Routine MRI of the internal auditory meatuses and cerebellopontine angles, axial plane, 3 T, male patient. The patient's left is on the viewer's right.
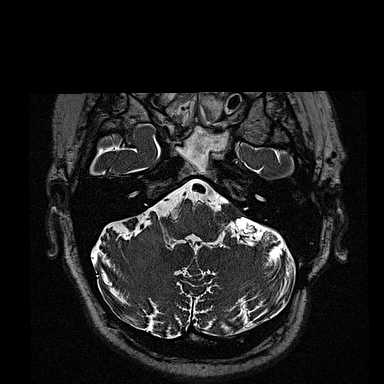
Heavily T2-weighted image, slice 21/60 from the bottom; slice spacing 0.5 mm.
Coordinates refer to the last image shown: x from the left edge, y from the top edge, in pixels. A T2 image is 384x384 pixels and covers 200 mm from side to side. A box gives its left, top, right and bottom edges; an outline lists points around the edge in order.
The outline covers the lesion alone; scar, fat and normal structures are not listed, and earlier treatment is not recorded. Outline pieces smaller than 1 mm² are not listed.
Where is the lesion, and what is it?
Vestibular schwannoma (acoustic neuroma) on the left, box [217, 204, 242, 223]. Longest in-plane diameter 14 mm, perpendicular width 9.9 mm. Compared with the bright fluid it appears gray.
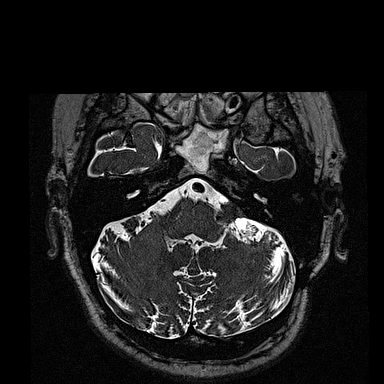
1 mm higher: slice 23/60.
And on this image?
Tumor: box [217, 203, 244, 223]. Longest in-plane diameter 15 mm, perpendicular width 10 mm. It is darker than the cerebrospinal fluid.
These levels pass through the lower part of the tumor, which is 21 mm tall in all.